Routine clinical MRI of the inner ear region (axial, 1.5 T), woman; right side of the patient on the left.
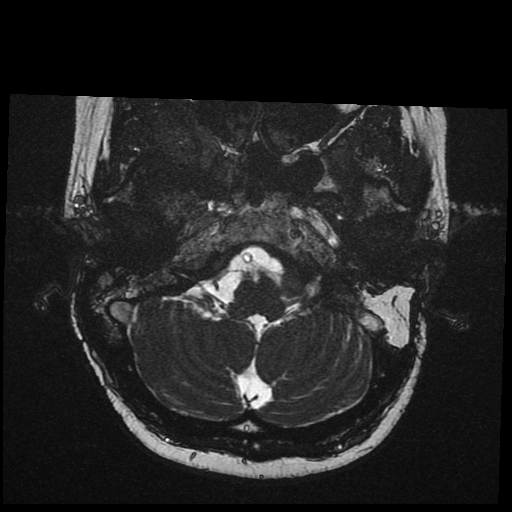
FIESTA, slice 19 of 64 (counted upward, 0.5 mm apart).
Findings:
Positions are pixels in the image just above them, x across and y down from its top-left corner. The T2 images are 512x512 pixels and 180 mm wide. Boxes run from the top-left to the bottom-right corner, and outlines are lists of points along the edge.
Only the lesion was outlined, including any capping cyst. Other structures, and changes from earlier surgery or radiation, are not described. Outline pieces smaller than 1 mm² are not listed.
Vestibular schwannoma on the left, box [282, 272, 304, 298]. On this slice it is 9.8 mm along its longest axis and 8.3 mm across. Compared with the bright fluid it appears gray.
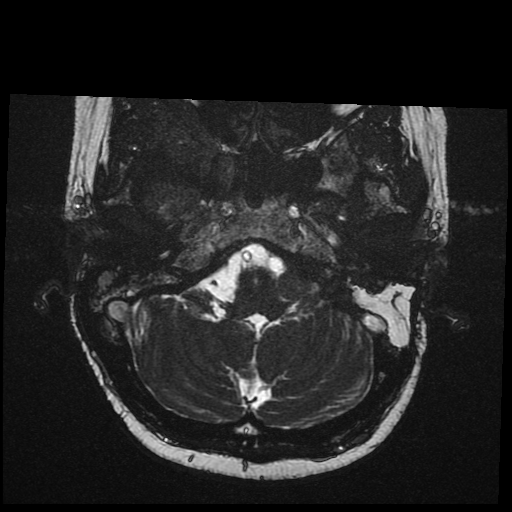
Slice 21 of 64.
Schwannoma, box [279, 270, 311, 299]. On this slice it is 12 mm along its longest axis and 10 mm across.
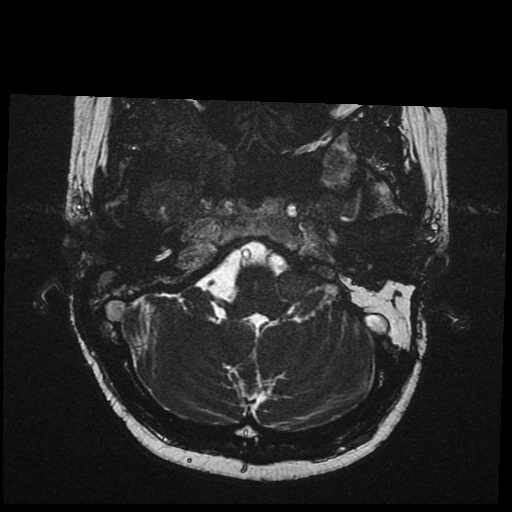
Slice 23 of 64.
Schwannoma, box [280, 271, 313, 300]. On this slice it is 12 mm along its longest axis and 11 mm across. Its signal is lower than that of CSF on this sequence.
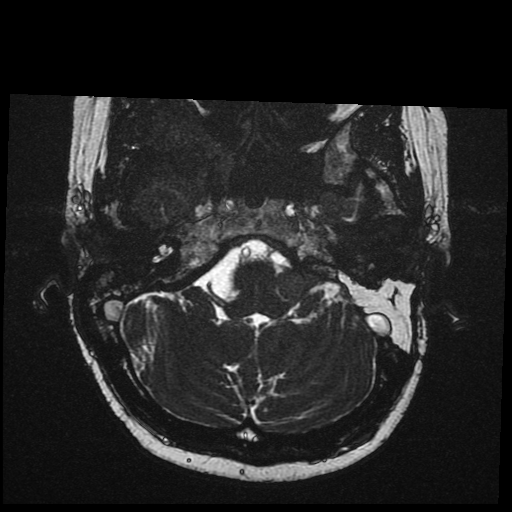
Slice 25 of 64.
Schwannoma, box [277, 269, 320, 298]. On this slice it is 15 mm along its longest axis and 10 mm across. Compared with the bright fluid it appears gray.
IMPRESSION:
These levels pass through the lower part of the tumor, which is 18 mm tall in all.